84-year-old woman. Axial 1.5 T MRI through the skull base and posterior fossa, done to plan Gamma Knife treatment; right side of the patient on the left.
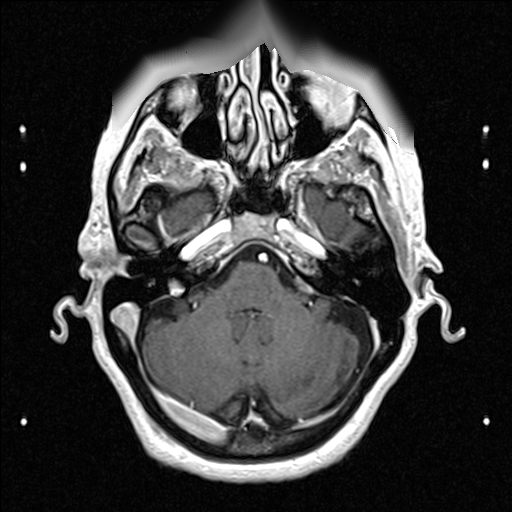
T1-weighted with contrast, slice 31 of 120 (counted upward, 1.5 mm apart).
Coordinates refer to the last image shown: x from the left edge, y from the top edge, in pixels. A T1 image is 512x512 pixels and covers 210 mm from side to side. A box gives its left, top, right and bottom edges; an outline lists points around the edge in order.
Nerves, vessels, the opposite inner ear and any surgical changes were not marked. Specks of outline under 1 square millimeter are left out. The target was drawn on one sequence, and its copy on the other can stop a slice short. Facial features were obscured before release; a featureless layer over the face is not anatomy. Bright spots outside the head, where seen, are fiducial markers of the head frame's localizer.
Left acoustic neuroma (vestibular schwannoma): box {"x1": 296, "y1": 277, "x2": 314, "y2": 293}. Longest in-plane diameter 9.3 mm, perpendicular width 3.6 mm. It is bright after contrast. This is the lowest slice with a tumor outline.
The left cochlea: box {"x1": 329, "y1": 263, "x2": 339, "y2": 273}.
This level passes through the lower part of a left acoustic neuroma (vestibular schwannoma) that spans 10 mm from bottom to top.
The shortest distance from the tumor to the cochlea, over all slices, is 3 mm.